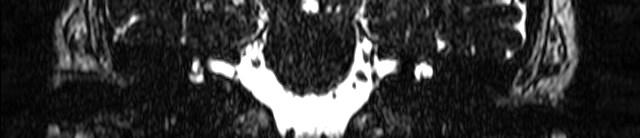
Routine MRI of the internal auditory meatuses and cerebellopontine angles, coronal plane, 1.5 T, male patient. The patient's left is on the viewer's right. These are multiplanar reformats.
Thin-slice T2-weighted, slice 25 of 60 (counted from the front, 0.4 mm apart).
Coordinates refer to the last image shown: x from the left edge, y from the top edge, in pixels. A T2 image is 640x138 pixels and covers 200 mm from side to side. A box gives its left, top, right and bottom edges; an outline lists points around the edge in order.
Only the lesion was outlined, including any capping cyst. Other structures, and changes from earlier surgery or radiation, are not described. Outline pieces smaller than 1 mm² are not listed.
Left vestibular schwannoma (acoustic neuroma): 2 parts, box left=355, top=72, right=366, bottom=81; box left=380, top=58, right=389, bottom=61.
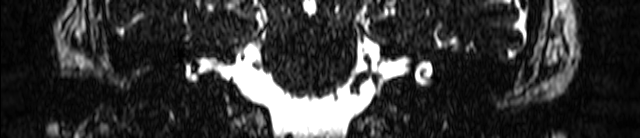
1.2 mm further back: slice 28/60.
The tumor on this image: 3 parts, box left=351, top=73, right=371, bottom=95; box left=381, top=58, right=394, bottom=62; box left=376, top=74, right=382, bottom=77.
These levels pass through the front part of a left vestibular schwannoma (acoustic neuroma) that spans 15 mm from front to back.